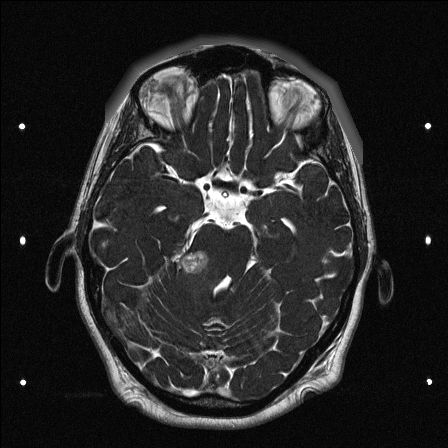
Stereotactic planning MRI (1.5 T), axial, 48-year-old woman. Standard radiological display.
Heavily T2-weighted 3D CISS image, slice 40/80 from the bottom; slice spacing 1.5 mm.
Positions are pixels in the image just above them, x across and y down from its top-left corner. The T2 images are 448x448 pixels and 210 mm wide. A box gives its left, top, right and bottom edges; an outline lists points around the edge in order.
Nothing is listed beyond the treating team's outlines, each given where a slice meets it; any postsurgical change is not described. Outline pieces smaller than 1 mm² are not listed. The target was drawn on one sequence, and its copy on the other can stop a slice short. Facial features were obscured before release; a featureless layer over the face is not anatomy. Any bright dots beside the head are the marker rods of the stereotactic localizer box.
Right acoustic neuroma (vestibular schwannoma): outline (208,257), (207,264), (201,271), (198,273), (185,273), (180,263), (180,260), (184,254), (199,250), (201,251). On this slice it is 14 mm along its longest axis and 10 mm across.
This level passes through the upper part of a right acoustic neuroma (vestibular schwannoma) that spans 32 mm from bottom to top.